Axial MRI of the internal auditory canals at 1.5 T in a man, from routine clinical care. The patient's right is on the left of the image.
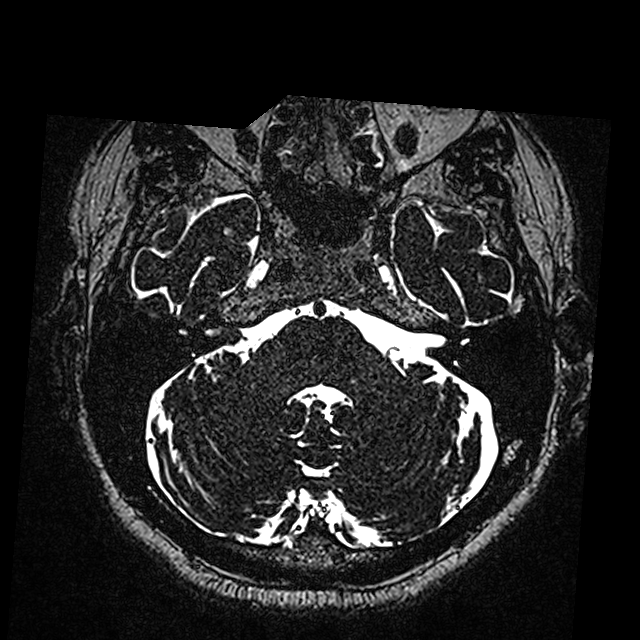
High-resolution T2-weighted (SPACE), slice 39 of 72 (counted upward, 0.6 mm apart).
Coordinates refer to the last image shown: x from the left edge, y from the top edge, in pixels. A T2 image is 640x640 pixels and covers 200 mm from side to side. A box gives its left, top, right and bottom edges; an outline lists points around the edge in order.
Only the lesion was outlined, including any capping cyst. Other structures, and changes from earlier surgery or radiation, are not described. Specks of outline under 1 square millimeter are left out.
Vestibular schwannoma (acoustic neuroma) on the right, box [219, 328, 241, 345]. On this slice it is 7.1 mm along its longest axis and 5 mm across.
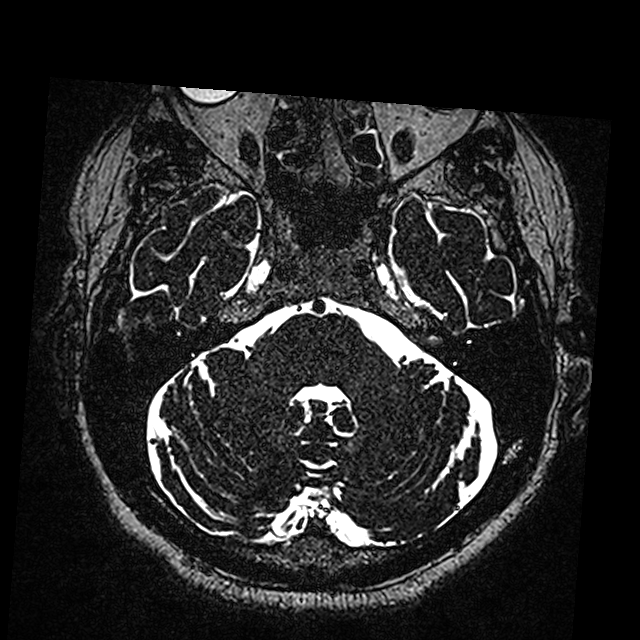
Slice 41 of 72.
The tumor on this image: box [235, 339, 238, 343]. On this slice it is 1.5 mm along its longest axis and 1.4 mm across. This is the highest slice with a tumor outline.
These levels pass through the upper part of a right vestibular schwannoma (acoustic neuroma) that spans 6 mm from bottom to top.